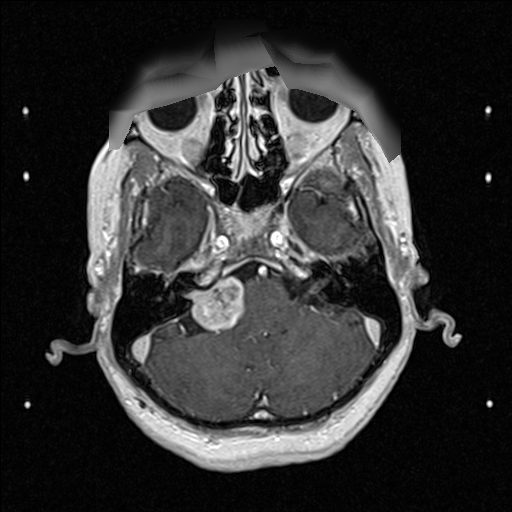
Axial MRI of the head at 1.5 T in a 75-year-old female patient, acquired for Gamma Knife radiosurgery planning. The patient's right is on the left of the image.
Contrast-enhanced T1-weighted image, slice 39/120 from the bottom; slice spacing 1.5 mm.
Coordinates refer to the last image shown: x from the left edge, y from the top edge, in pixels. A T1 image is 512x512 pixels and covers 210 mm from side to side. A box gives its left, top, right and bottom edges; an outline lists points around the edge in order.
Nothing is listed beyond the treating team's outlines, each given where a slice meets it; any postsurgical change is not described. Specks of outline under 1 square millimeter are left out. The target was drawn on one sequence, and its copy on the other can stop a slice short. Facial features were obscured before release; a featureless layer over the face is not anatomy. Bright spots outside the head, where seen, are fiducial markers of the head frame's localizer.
There is a right-sided vestibular schwannoma, box [185, 276, 245, 331]. Longest in-plane diameter 25 mm, perpendicular width 24 mm. The lesion enhances.
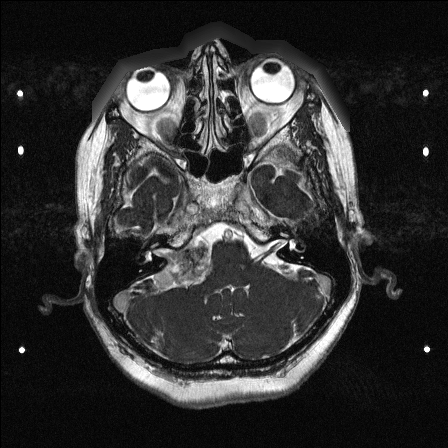
The matching heavily T2-weighted 3D CISS slice (28 of 80).
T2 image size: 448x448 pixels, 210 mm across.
The tumor on this image: box [161, 238, 212, 286]. Longest in-plane diameter 25 mm, perpendicular width 24 mm.
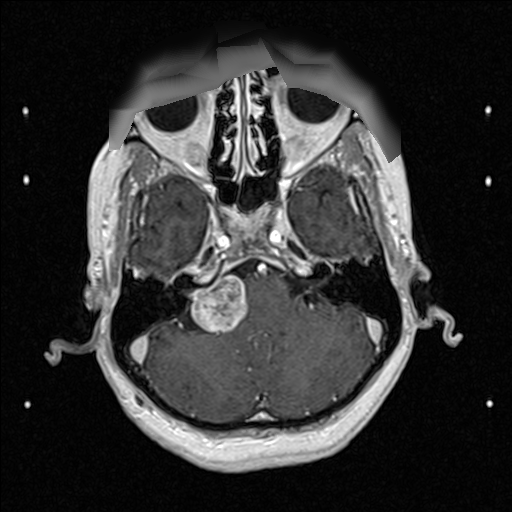
Slice 40 of 120, contrast-enhanced T1-weighted.
The tumor on this image: box [189, 275, 248, 333]. Longest in-plane diameter 26 mm, perpendicular width 23 mm. The lesion enhances.
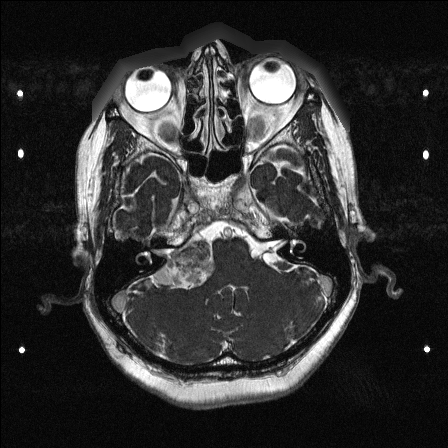
The matching heavily T2-weighted 3D CISS slice (29 of 80).
The tumor on this image: box [163, 237, 215, 288]. Longest in-plane diameter 26 mm, perpendicular width 23 mm.
These levels pass through the lower part of the tumor, which is 22 mm tall in all.